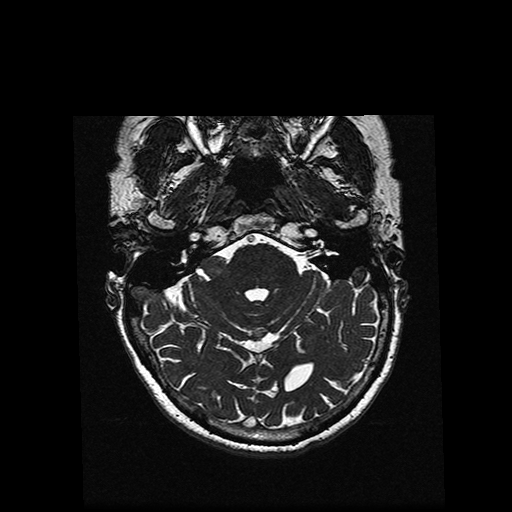
Axial 1.5 T MRI through the temporal bones and posterior fossa of a woman; standard radiological display.
Heavily T2-weighted 3D FIESTA, slice 70 of 144 (counted upward, 0.4 mm apart).
Findings:
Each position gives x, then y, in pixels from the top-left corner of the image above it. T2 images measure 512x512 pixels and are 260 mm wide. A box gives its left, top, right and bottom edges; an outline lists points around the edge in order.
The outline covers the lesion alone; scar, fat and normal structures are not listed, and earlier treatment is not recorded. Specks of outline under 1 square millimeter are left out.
Right vestibular schwannoma (acoustic neuroma): outline (203 259), (201 261), (200 268), (202 268), (203 271), (211 279), (216 279), (216 278), (221 277), (227 271), (227 263), (225 261), (225 258), (223 258), (223 257), (212 256), (212 257). Longest in-plane diameter 14 mm, perpendicular width 12 mm. Its signal is lower than that of CSF on this sequence.
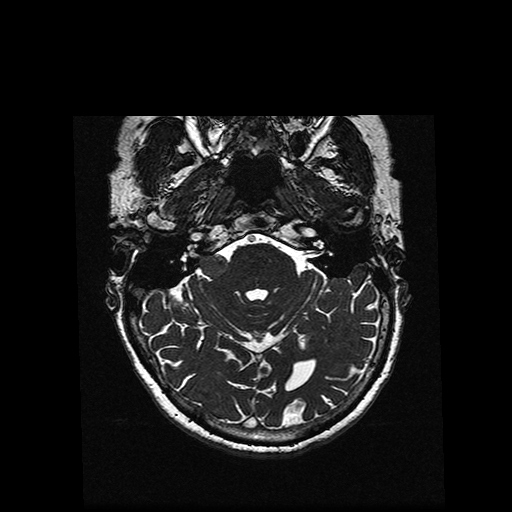
Slice 73 of 144.
Schwannoma, outline (199 256), (200 258), (199 265), (202 268), (202 273), (207 275), (209 278), (218 279), (227 273), (228 271), (227 260), (225 260), (225 258), (220 254), (213 254), (211 256). Longest in-plane diameter 16 mm, perpendicular width 13 mm. Compared with the bright fluid it appears gray.
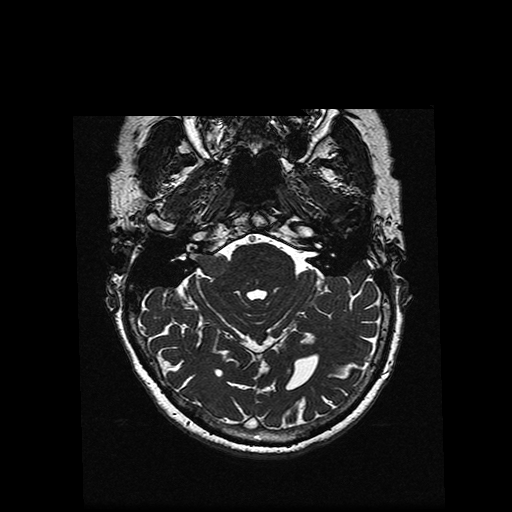
Slice 76 of 144.
Schwannoma, outline (195 257), (197 262), (200 264), (202 272), (206 276), (209 276), (214 279), (219 279), (220 277), (222 277), (228 271), (229 266), (230 266), (227 257), (219 253), (215 253), (213 255), (200 255), (200 256). Longest in-plane diameter 18 mm, perpendicular width 13 mm.
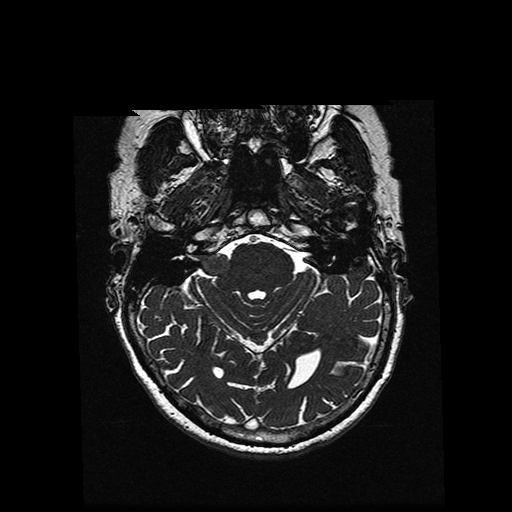
Slice 79 of 144.
Schwannoma, outline (192 255), (193 257), (199 258), (202 264), (203 271), (208 276), (223 277), (223 276), (226 276), (230 272), (231 263), (228 260), (227 256), (224 254), (214 254), (212 256). Longest in-plane diameter 21 mm, perpendicular width 13 mm.
Summary:
The tumor is at its widest on slice 79: 21 x 13 mm. Over all slices it is 14 mm tall, with a volume of 1.4 cm³.